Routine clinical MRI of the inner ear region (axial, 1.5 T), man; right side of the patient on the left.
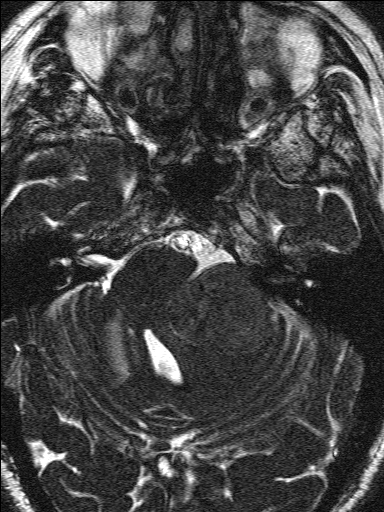
CISS image, slice 23/40 from the bottom; slice spacing 0.9 mm.
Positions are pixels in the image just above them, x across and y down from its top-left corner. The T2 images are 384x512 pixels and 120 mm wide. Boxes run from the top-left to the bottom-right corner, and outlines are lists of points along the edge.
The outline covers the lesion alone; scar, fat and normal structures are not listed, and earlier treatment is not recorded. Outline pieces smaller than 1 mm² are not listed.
Vestibular schwannoma on the left, outline [211,264], [171,294], [172,325], [184,339], [211,350], [241,352], [262,343], [271,329], [271,318], [264,297], [251,283], [251,276], [237,265]. It measures 33 x 28 mm on this slice (longest diameter and the width at right angles to it). It is darker than the cerebrospinal fluid.
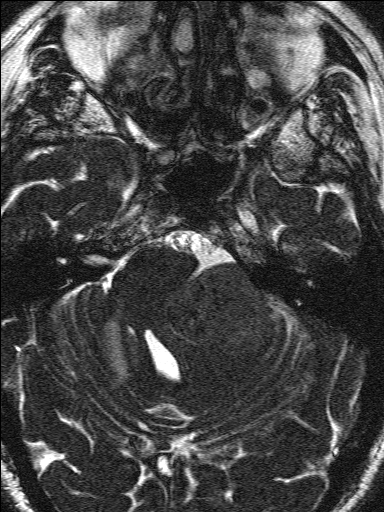
Slice 24 of 40.
The tumor on this image: outline [171,295], [169,321], [175,330], [202,349], [248,354], [259,349], [269,337], [268,307], [237,265], [212,267]. It measures 33 x 28 mm on this slice (longest diameter and the width at right angles to it).
These levels pass through the middle part of a left vestibular schwannoma that spans 34 mm from bottom to top.